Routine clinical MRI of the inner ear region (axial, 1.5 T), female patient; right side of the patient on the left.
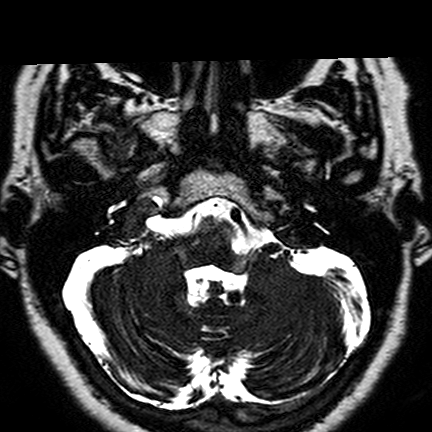
Slice 31 of 72, T2-weighted 3D DRIVE (0.6 mm spacing, numbered from below).
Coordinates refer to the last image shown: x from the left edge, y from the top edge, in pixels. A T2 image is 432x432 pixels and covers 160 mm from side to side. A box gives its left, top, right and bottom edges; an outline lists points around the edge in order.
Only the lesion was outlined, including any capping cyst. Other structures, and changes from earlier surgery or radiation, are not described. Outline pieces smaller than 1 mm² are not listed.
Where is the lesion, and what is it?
There is a right-sided acoustic neuroma (vestibular schwannoma), box left=123, top=196, right=157, bottom=238. On this slice it is 18 mm along its longest axis and 10 mm across. Compared with the bright fluid it appears gray.
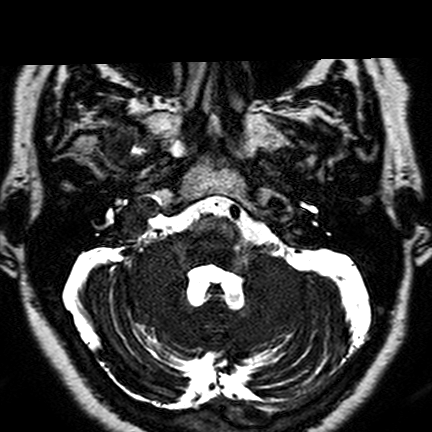
Slice 33 of 72.
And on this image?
The tumor on this image: box left=119, top=196, right=161, bottom=237. On this slice it is 18 mm along its longest axis and 12 mm across. Its signal is lower than that of CSF on this sequence.
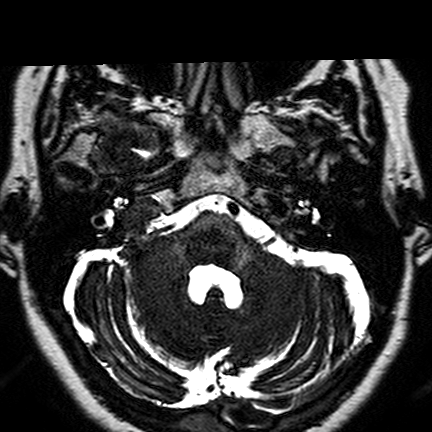
Slice 35 of 72.
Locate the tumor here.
The tumor on this image: box left=117, top=196, right=162, bottom=235. On this slice it is 17 mm along its longest axis and 13 mm across.
These levels pass through the lower part of a right acoustic neuroma (vestibular schwannoma) that spans 15 mm from bottom to top.